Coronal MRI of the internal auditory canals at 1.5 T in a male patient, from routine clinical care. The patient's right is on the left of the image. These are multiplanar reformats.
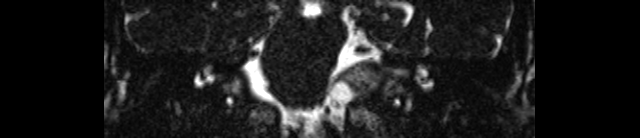
T2-weighted 3D SPACE, slice 21 of 100 (counted from the front, 0.4 mm apart).
FINDINGS:
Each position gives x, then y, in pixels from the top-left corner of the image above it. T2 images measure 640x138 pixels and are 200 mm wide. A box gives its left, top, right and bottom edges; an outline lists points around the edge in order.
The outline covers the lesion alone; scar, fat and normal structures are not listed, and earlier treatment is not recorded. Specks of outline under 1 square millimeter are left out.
Acoustic neuroma (vestibular schwannoma) on the left, outline (392,67), (383,67), (376,61), (363,61), (361,63), (351,64), (338,77), (332,80), (326,93), (332,99), (334,106), (347,105), (360,92), (371,91), (378,87), (378,77), (391,73). It measures 22 x 11 mm on this slice (longest diameter and the width at right angles to it).
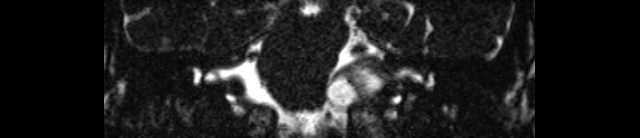
Slice 24 of 100, 1.2 mm further back.
Tumor: outline (401,68), (387,65), (377,54), (353,52), (354,61), (343,64), (327,80), (324,95), (335,111), (349,111), (359,100), (371,98), (372,93), (382,91), (384,81), (397,78), (396,74). It measures 25 x 17 mm on this slice (longest diameter and the width at right angles to it).
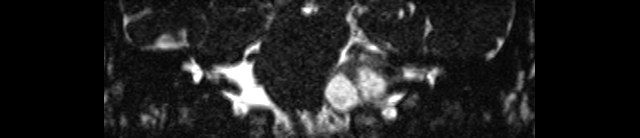
Slice 27 of 100, 1.2 mm further back.
Tumor: outline (402,67), (390,65), (386,57), (363,49), (348,52), (348,59), (327,76), (322,96), (332,107), (334,118), (348,117), (364,102), (386,99), (390,82), (400,78). It measures 26 x 19 mm on this slice (longest diameter and the width at right angles to it).
Summary:
These levels pass through the front part of a left acoustic neuroma (vestibular schwannoma) that spans 34 mm from front to back.